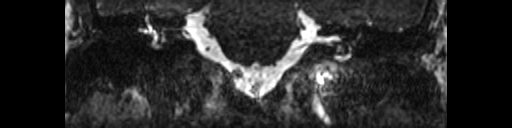
Coronal MRI of the internal auditory canals at 1.5 T in a female patient, from routine clinical care. The patient's right is on the left of the image. The slices were reformatted from a 3D acquisition.
Slice 37 of 77, T2-weighted (0.4 mm spacing, numbered from anterior to posterior).
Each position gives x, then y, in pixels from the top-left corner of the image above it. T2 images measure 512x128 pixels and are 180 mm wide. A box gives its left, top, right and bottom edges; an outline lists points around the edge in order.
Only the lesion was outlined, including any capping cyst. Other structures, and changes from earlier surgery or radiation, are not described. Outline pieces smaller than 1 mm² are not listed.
Vestibular schwannoma (acoustic neuroma) on the right, box (x1=163 y1=27 x2=185 y2=40). It measures 8.8 x 5.1 mm on this slice (longest diameter and the width at right angles to it).
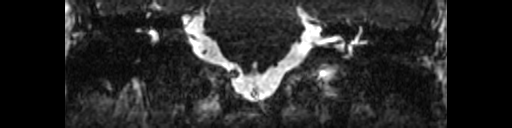
1.2 mm further back: slice 40/77.
Tumor: outline (163,29), (164,36), (168,37), (170,40), (186,40), (187,39), (187,35), (182,28), (177,28), (177,29), (172,29), (172,30), (167,30), (166,28). It measures 9.1 x 5.5 mm on this slice (longest diameter and the width at right angles to it).
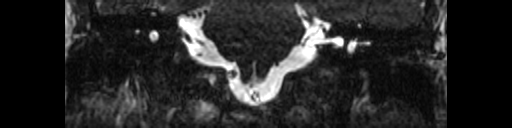
1.2 mm further back: slice 43/77.
Tumor: box (x1=170 y1=29 x2=183 y2=38). It measures 4.6 x 3.4 mm on this slice (longest diameter and the width at right angles to it).
Largest coronal size 9.1 x 5.5 mm, anteroposterior extent 4 mm, volume 0.06 cm³ (from the outlines on all slices).